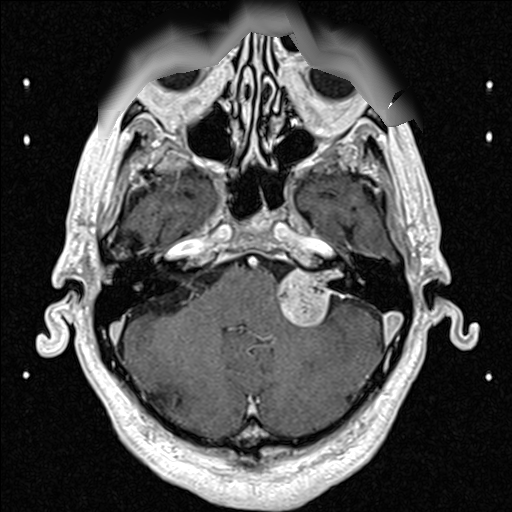
Axial MRI of the head at 1.5 T in a 84-year-old man, acquired for Gamma Knife radiosurgery planning. The patient's right is on the left of the image.
Slice 33 of 120, contrast-enhanced T1-weighted 3D gradient-echo (1.5 mm spacing, numbered from below).
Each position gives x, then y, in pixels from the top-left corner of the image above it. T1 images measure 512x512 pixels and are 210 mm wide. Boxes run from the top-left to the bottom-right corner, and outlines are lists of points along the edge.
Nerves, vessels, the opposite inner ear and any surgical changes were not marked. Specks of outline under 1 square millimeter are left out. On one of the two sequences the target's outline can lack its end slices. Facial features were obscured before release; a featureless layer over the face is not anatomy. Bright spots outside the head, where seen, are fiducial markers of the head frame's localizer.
Vestibular schwannoma (acoustic neuroma) on the left, outline (339, 269), (343, 277), (326, 283), (331, 295), (326, 313), (319, 324), (310, 327), (299, 326), (285, 318), (276, 295), (279, 285), (289, 274), (298, 269), (313, 274). Longest in-plane diameter 30 mm, perpendicular width 24 mm. The lesion enhances.
Largest axial size 30 x 24 mm, craniocaudal extent 30 mm, volume 9.8 cm³ (from the T1 outlines on all slices).